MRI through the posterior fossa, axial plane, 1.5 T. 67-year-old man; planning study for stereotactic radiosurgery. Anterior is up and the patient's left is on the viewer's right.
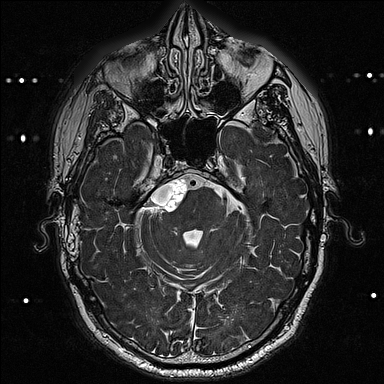
T2-weighted 3D turbo spin-echo image, slice 19/40 from the bottom; slice spacing 1.5 mm.
FINDINGS:
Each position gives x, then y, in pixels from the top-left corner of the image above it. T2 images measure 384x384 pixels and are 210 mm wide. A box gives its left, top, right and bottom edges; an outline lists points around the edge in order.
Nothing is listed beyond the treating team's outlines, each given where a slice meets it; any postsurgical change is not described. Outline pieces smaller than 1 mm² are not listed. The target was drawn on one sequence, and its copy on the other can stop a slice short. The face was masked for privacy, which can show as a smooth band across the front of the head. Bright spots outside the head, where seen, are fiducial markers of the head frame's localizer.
There is a right-sided vestibular schwannoma, box x1=144, y1=180, x2=188, y2=211. Longest in-plane diameter 26 mm, perpendicular width 16 mm.
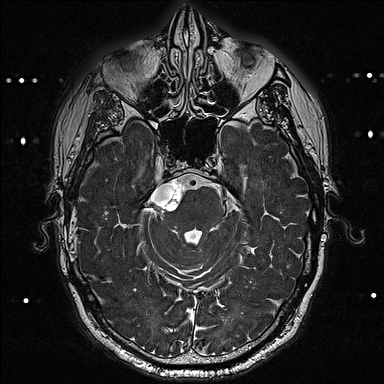
Slice 20 of 40, T2-weighted 3D turbo spin-echo.
The tumor on this image: box x1=145, y1=181, x2=185, y2=212. Longest in-plane diameter 24 mm, perpendicular width 16 mm.
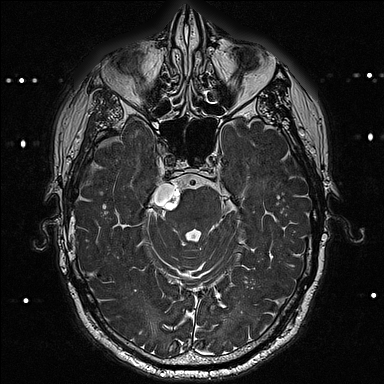
Slice 21 of 40, T2-weighted 3D turbo spin-echo.
The tumor on this image: box x1=147, y1=183, x2=182, y2=212. Longest in-plane diameter 21 mm, perpendicular width 15 mm.
Summary:
These levels pass through the upper part of a right vestibular schwannoma that spans 24 mm from bottom to top.